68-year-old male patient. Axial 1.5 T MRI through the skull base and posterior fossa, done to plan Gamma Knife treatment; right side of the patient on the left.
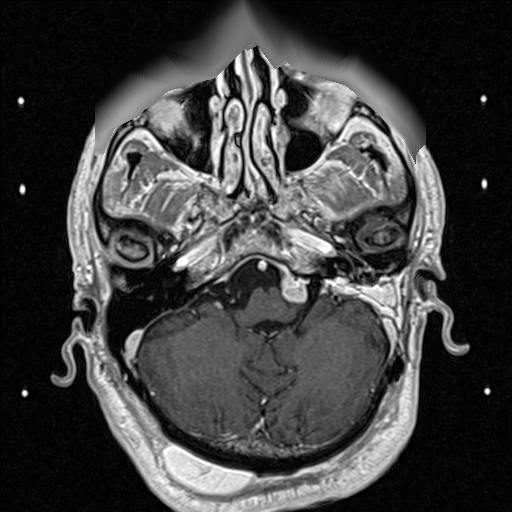
Slice 47 of 120, T1-weighted with contrast (1.5 mm spacing, numbered from below).
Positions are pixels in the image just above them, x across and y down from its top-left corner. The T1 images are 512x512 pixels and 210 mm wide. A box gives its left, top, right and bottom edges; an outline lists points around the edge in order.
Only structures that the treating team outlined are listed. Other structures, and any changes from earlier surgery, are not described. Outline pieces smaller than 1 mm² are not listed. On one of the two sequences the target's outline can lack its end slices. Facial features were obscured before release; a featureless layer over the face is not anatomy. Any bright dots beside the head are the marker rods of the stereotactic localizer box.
Left vestibular schwannoma: box left=282, top=279, right=307, bottom=303. Longest in-plane diameter 11 mm, perpendicular width 10 mm. The lesion enhances fairly homogeneously.
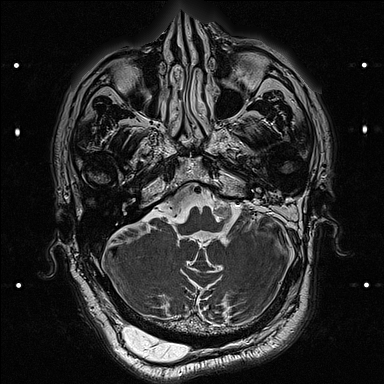
Nearly the same level, T2-weighted 3D turbo spin-echo, slice 7/40.
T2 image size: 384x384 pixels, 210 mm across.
Tumor: box left=212, top=200, right=231, bottom=218. Longest in-plane diameter 11 mm, perpendicular width 10 mm.
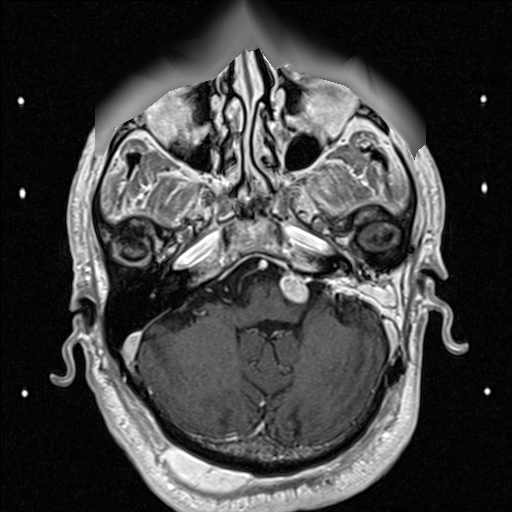
Next slice up, T1-weighted with contrast (48 of 120).
Tumor: box left=281, top=276, right=308, bottom=304. Longest in-plane diameter 13 mm, perpendicular width 12 mm. Enhancement is strong and mostly uniform.
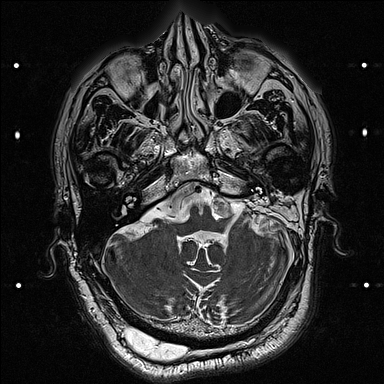
Nearly the same level, T2-weighted 3D turbo spin-echo, slice 8/40.
Tumor: box left=212, top=197, right=232, bottom=218. Longest in-plane diameter 13 mm, perpendicular width 12 mm.
These levels pass through the lower part of a left vestibular schwannoma that spans 15 mm from bottom to top.